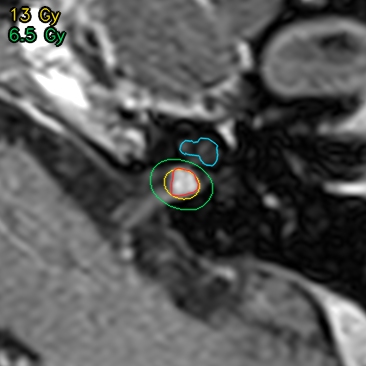
Gamma Knife treatment plan for a 42-year-old male patient, shown on enlarged axial MRI (50 mm across). The patient's right is on the left of the image.
Lower level, post-gadolinium T1-weighted.
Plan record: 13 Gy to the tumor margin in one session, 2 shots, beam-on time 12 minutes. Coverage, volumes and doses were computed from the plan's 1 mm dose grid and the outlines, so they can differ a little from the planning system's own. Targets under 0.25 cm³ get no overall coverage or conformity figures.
A left acoustic neuroma (vestibular schwannoma) is outlined in red. The prescription dose of 13 Gy is drawn in yellow and the 6.5 Gy isodose in green. Cyan: the left cochlea. The prescription line covers about 98% of the target on this slice. On this slice the 6.5 Gy line does not reach the cochlea.
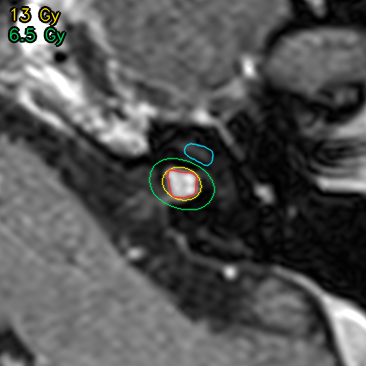
Post-gadolinium T1-weighted, largest cross-section of the target.
The prescription line encloses essentially the whole target on this slice. On this slice the 6.5 Gy line does not reach the cochlea.
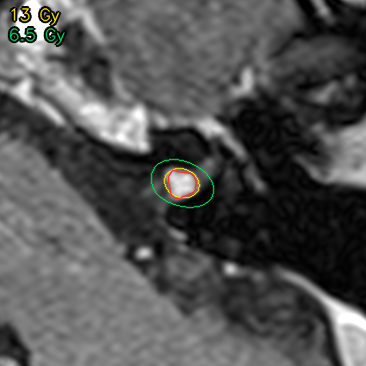
Post-gadolinium T1-weighted, upper part of the target.
The prescription line covers about 98% of the target on this slice.
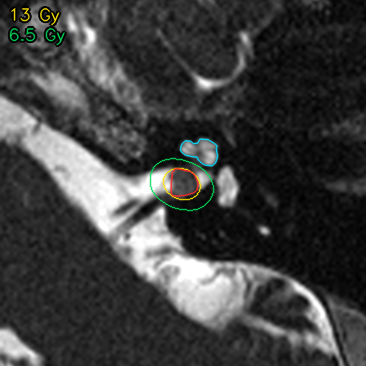
Cochlear level, heavily T2-weighted 3D CISS.
The prescription line encloses essentially the whole target on this slice. On this slice the 6.5 Gy line does not reach the cochlea.
Target 0.04 cm³, highest grid dose ~21 Gy.
Over all its slices, the cochlea receives a mean dose of about 1.9 Gy and a maximum of about 4.3 Gy.